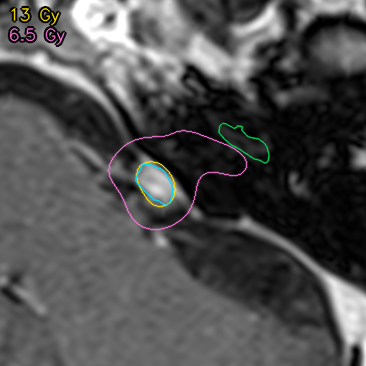
Close-up axial MR images (50 mm field) with the lines of a single-session Gamma Knife plan; 69-year-old male patient, patient's left on the viewer's right.
Post-gadolinium T1-weighted, lower part of the target.
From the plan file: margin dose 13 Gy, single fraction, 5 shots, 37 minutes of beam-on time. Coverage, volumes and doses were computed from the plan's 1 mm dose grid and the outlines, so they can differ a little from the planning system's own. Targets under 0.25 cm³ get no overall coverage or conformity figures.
A left acoustic neuroma (vestibular schwannoma) is outlined in cyan. The prescription dose of 13 Gy is drawn in yellow and the 6.5 Gy isodose in pink. Green: the left cochlea. Here practically all of the target lies within the prescription isodose. On this slice the 6.5 Gy line does not reach the cochlea.
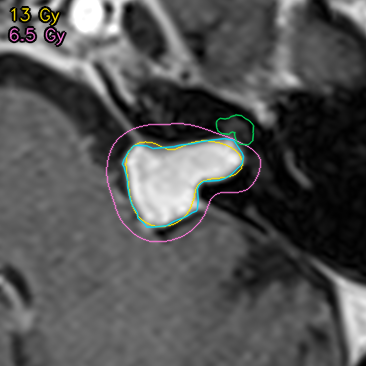
Post-gadolinium T1-weighted, largest cross-section of the target.
The prescription line covers about 93% of the target on this slice.
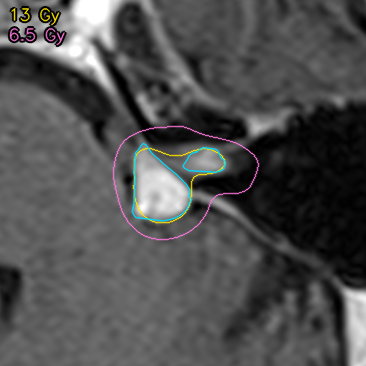
Post-gadolinium T1-weighted, upper part of the target.
The prescription line covers about 96% of the target on this slice.
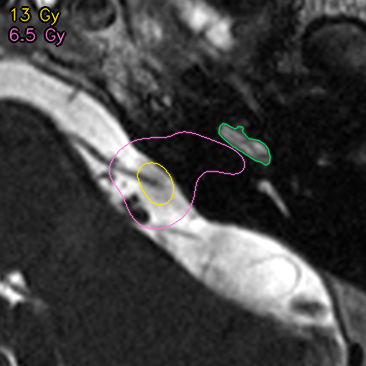
Cochlear level, heavily T2-weighted 3D CISS.
On this slice the 6.5 Gy line does not reach the cochlea.
The 13 Gy line is the 55% isodose (maximum about 23 Gy). It encloses 0.68 cm³ and covers about 94% of the 0.65 cm³ target, with selectivity near 0.90, a Paddick index near 0.84 and a gradient index near 2.9.
Whole-cochlea dose: mean ~3.1 Gy, maximum ~7.5 Gy.